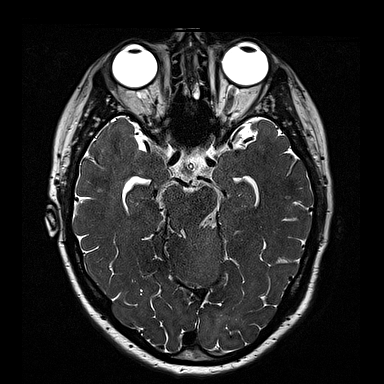
Routine clinical MRI of the inner ear region (axial, 3 T), female patient; right side of the patient on the left.
T2-weighted 3D SPACE image, slice 77/80 from the bottom; slice spacing 0.5 mm.
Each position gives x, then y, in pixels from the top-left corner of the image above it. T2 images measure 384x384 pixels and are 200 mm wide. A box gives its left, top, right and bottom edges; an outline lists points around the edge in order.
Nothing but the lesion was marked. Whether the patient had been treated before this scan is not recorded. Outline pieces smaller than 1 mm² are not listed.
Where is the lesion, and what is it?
Vestibular schwannoma (acoustic neuroma) on the left, outline (216 229), (211 229), (209 227), (206 227), (205 230), (200 232), (200 234), (199 234), (199 244), (200 244), (201 250), (208 247), (212 242), (214 242), (216 239), (218 239), (218 231). On this slice it is 13 mm along its longest axis and 9.7 mm across. Its signal is lower than that of CSF on this sequence.
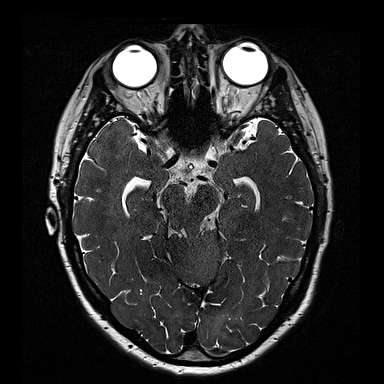
Slice 79 of 80.
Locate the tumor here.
The tumor on this image: outline (218 234), (213 231), (210 231), (210 232), (206 233), (203 237), (203 242), (204 242), (205 246), (210 246), (213 243), (215 243), (219 238). On this slice it is 9.1 mm along its longest axis and 7 mm across. Compared with the bright fluid it appears gray. This slice clips the upper edge of the tumor.
These levels pass through the upper part of the tumor, which is 35 mm tall in all.